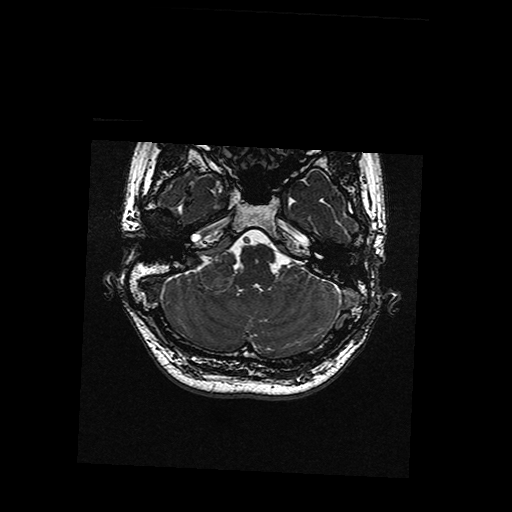
Routine clinical MRI of the inner ear region (axial, 1.5 T), male patient; right side of the patient on the left.
Slice 78 of 144, FIESTA (0.4 mm spacing, numbered from below).
FINDINGS:
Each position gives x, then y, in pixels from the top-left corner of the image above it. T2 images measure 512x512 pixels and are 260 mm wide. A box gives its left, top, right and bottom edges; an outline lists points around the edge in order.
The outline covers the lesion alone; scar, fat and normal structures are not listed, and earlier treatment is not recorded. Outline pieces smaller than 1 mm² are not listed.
On the patient's right side there is an acoustic neuroma (vestibular schwannoma): box {"x1": 200, "y1": 252, "x2": 236, "y2": 290}. Longest in-plane diameter 23 mm, perpendicular width 17 mm. Its signal is lower than that of CSF on this sequence.
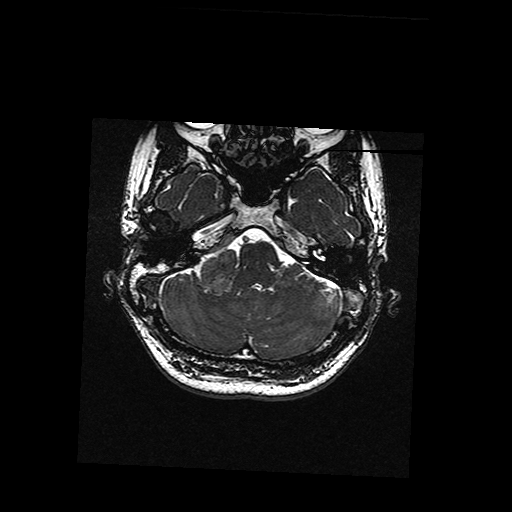
Slice 81 of 144.
Tumor: box {"x1": 201, "y1": 249, "x2": 237, "y2": 297}. Longest in-plane diameter 26 mm, perpendicular width 17 mm.
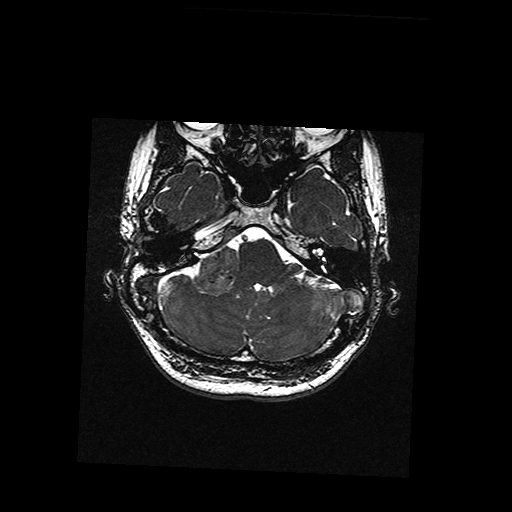
Slice 84 of 144.
Tumor: box {"x1": 195, "y1": 247, "x2": 241, "y2": 295}. Longest in-plane diameter 28 mm, perpendicular width 22 mm.
Summary:
These levels pass through the lower part of the tumor, which is 24 mm tall in all.